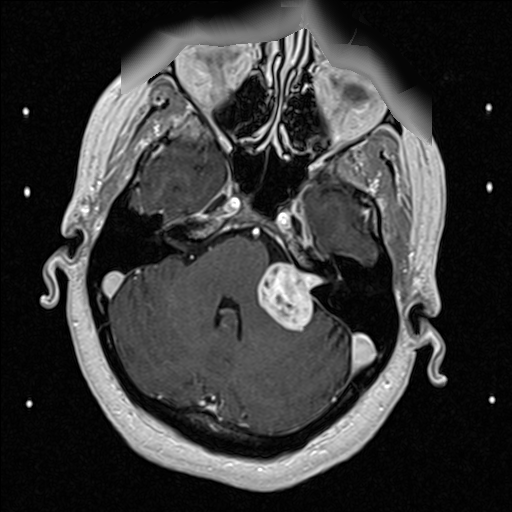
MRI through the posterior fossa, axial plane, 1.5 T. 56-year-old female patient; planning study for stereotactic radiosurgery. Anterior is up and the patient's left is on the viewer's right.
Contrast-enhanced T1-weighted 3D gradient-echo, slice 37 of 120 (counted upward, 1.5 mm apart).
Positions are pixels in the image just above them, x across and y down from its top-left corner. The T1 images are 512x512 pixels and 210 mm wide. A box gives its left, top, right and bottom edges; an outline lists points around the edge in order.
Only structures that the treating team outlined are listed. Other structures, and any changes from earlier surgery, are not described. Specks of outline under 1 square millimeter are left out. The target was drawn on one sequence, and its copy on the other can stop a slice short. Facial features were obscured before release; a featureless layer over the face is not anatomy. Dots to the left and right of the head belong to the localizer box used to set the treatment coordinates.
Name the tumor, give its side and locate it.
There is a left-sided vestibular schwannoma, box (x1=258 y1=262 x2=323 y2=330). Longest in-plane diameter 29 mm, perpendicular width 28 mm. It is bright after contrast.
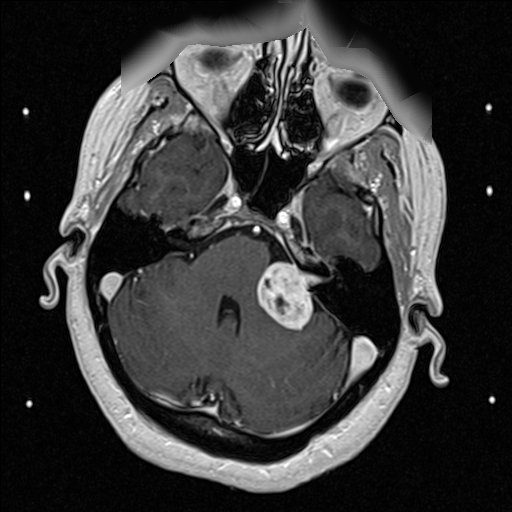
Contrast-enhanced T1-weighted 3D gradient-echo, one slice higher (38/120).
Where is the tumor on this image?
Tumor: box (x1=257 y1=262 x2=321 y2=329). Longest in-plane diameter 29 mm, perpendicular width 27 mm. It is bright after contrast.
Left vestibular schwannoma, 29 x 28 mm at its widest on T1, 24 mm craniocaudally; volume 6.8 cm³.